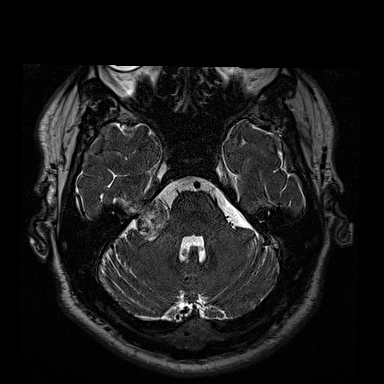
Routine clinical MRI of the inner ear region (axial, 3 T), male patient; right side of the patient on the left.
T2-weighted 3D SPACE image, slice 35/60 from the bottom; slice spacing 0.5 mm.
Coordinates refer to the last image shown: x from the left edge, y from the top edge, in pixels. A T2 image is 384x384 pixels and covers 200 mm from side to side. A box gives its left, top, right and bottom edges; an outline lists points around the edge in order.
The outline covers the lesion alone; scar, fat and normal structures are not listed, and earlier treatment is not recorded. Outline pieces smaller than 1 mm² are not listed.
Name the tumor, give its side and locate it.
On the patient's right side there is a vestibular schwannoma: box {"x1": 124, "y1": 200, "x2": 170, "y2": 241}. On this slice it is 26 mm along its longest axis and 22 mm across. Its signal is lower than that of CSF on this sequence.
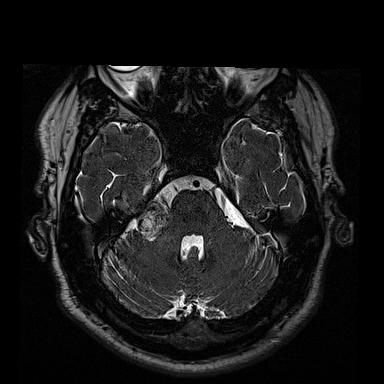
1 mm higher: slice 37/60.
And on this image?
Schwannoma, box {"x1": 138, "y1": 201, "x2": 169, "y2": 242}. On this slice it is 22 mm along its longest axis and 16 mm across.
The tumor is at its widest on slice 35: 26 x 22 mm. Over all slices it is 22 mm tall, with a volume of 4.6 cm³.